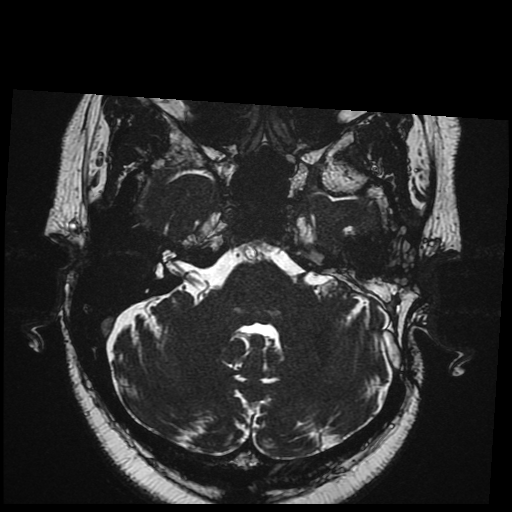
Axial MRI of the internal auditory canals at 1.5 T in a woman, from routine clinical care. The patient's right is on the left of the image.
Slice 34 of 64, high-resolution T2-weighted (FIESTA) (0.5 mm spacing, numbered from below).
FINDINGS:
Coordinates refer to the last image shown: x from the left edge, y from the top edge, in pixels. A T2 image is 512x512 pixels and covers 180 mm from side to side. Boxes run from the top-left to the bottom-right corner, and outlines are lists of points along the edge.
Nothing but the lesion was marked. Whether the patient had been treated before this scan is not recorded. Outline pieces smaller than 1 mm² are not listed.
Left vestibular schwannoma: box (x1=298 y1=273 x2=305 y2=283). On this slice it is 3.9 mm along its longest axis and 2.6 mm across.
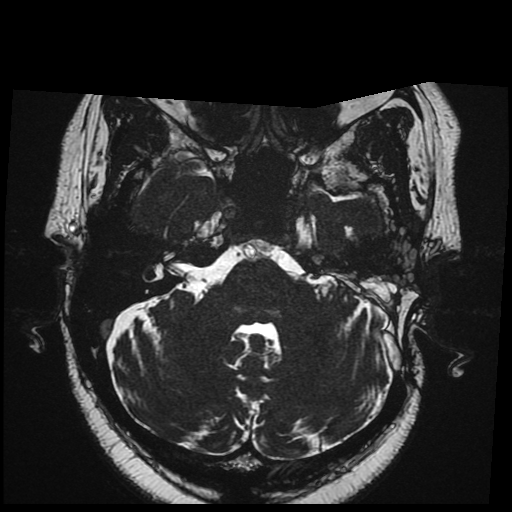
Slice 36 of 64, 1 mm higher.
Tumor: box (x1=299 y1=276 x2=306 y2=281). On this slice it is 2.8 mm along its longest axis and 2 mm across. This slice clips the upper edge of the tumor.
IMPRESSION:
These levels pass through the middle part of the tumor, which is 2 mm tall in all.